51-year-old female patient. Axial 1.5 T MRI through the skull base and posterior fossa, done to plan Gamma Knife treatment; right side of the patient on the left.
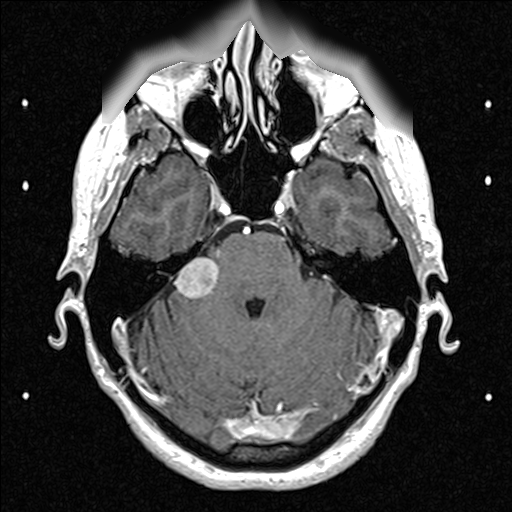
Slice 50 of 160, T1-weighted with contrast (1 mm spacing, numbered from below).
Findings:
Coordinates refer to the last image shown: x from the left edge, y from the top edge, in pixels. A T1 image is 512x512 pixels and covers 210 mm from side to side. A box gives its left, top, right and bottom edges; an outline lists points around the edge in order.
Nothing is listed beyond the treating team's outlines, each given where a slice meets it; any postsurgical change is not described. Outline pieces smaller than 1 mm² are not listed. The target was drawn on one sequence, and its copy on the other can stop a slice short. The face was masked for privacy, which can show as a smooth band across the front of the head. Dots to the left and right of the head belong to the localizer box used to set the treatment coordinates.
On the patient's right side there is a vestibular schwannoma: outline (219, 266), (218, 279), (215, 287), (205, 296), (196, 299), (189, 298), (178, 291), (177, 279), (180, 272), (196, 258), (211, 259). Longest in-plane diameter 20 mm, perpendicular width 15 mm. Enhancement is strong and mostly uniform.
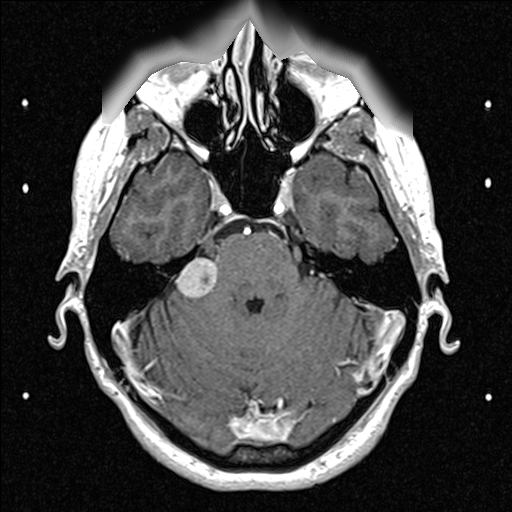
Next slice up, T1-weighted with contrast (51 of 160).
The tumor on this image: outline (218, 268), (215, 286), (204, 296), (199, 298), (186, 296), (178, 289), (178, 278), (181, 272), (196, 258), (210, 260). Longest in-plane diameter 18 mm, perpendicular width 15 mm. It is bright after contrast.
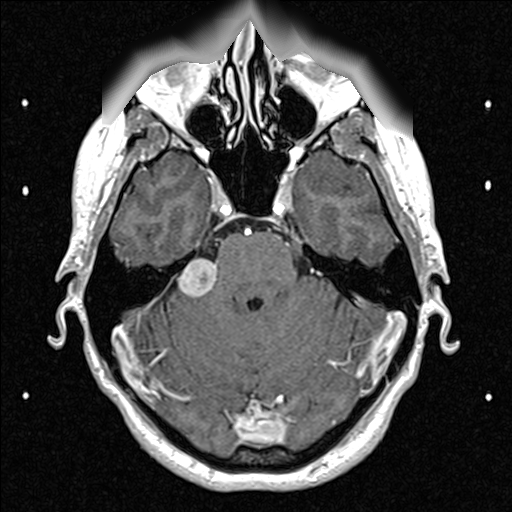
Next slice up, T1-weighted with contrast (52 of 160).
The tumor on this image: outline (217, 269), (212, 289), (203, 295), (192, 297), (180, 289), (178, 282), (179, 277), (187, 265), (193, 260), (199, 259), (208, 260). Longest in-plane diameter 17 mm, perpendicular width 14 mm. It is bright after contrast.
Impression:
These levels pass through the upper part of the tumor, which is 19 mm tall in all.